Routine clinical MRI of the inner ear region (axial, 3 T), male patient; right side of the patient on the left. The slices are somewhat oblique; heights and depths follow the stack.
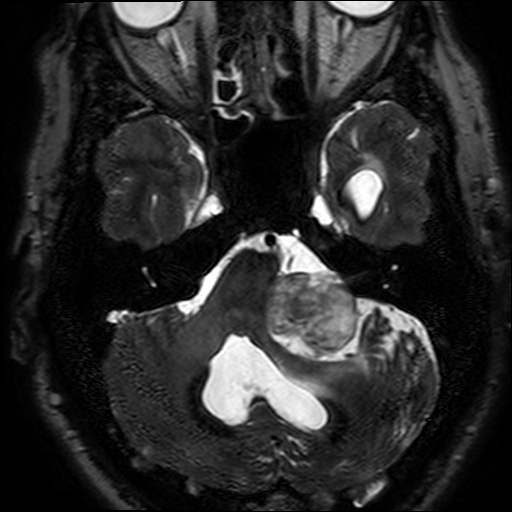
T2-weighted image, slice 31/60 from the bottom; slice spacing 0.8 mm.
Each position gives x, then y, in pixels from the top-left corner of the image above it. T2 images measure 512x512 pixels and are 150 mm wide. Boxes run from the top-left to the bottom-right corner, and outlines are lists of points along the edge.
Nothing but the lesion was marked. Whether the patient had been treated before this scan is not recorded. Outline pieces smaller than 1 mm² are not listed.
Left vestibular schwannoma (acoustic neuroma): outline (284, 274), (268, 287), (264, 303), (264, 325), (273, 345), (289, 356), (314, 362), (345, 349), (354, 334), (356, 314), (354, 297), (344, 283), (318, 271). It measures 29 x 28 mm on this slice (longest diameter and the width at right angles to it).
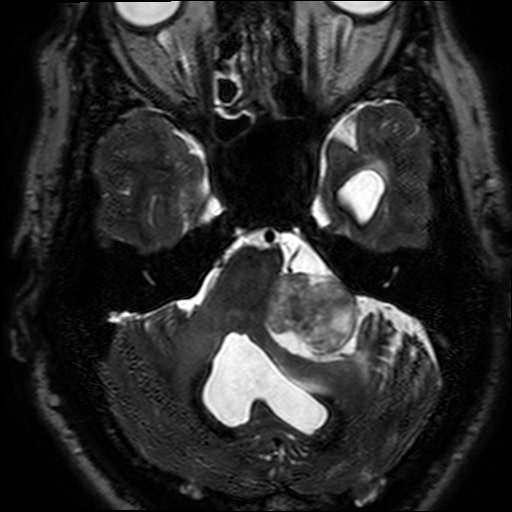
Slice 33 of 60.
Tumor: outline (278, 276), (268, 294), (265, 312), (269, 336), (302, 360), (328, 356), (344, 348), (355, 325), (355, 304), (350, 292), (340, 282), (320, 275), (285, 273). It measures 29 x 26 mm on this slice (longest diameter and the width at right angles to it).
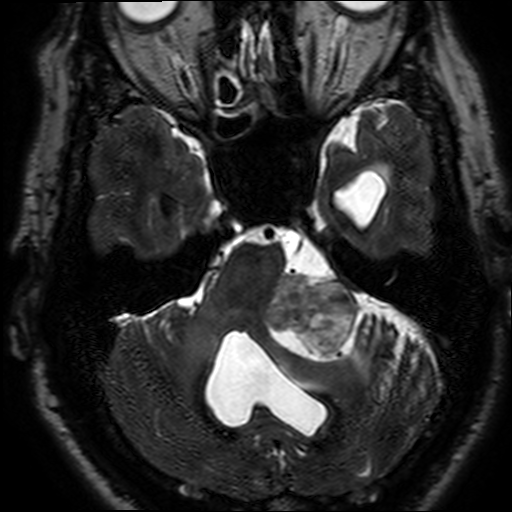
Slice 35 of 60.
Tumor: outline (281, 275), (264, 308), (268, 333), (298, 357), (317, 362), (333, 361), (339, 357), (354, 328), (358, 312), (356, 300), (337, 281). It measures 29 x 27 mm on this slice (longest diameter and the width at right angles to it).
These levels pass through the middle part of the tumor, which is 33 mm tall in all.